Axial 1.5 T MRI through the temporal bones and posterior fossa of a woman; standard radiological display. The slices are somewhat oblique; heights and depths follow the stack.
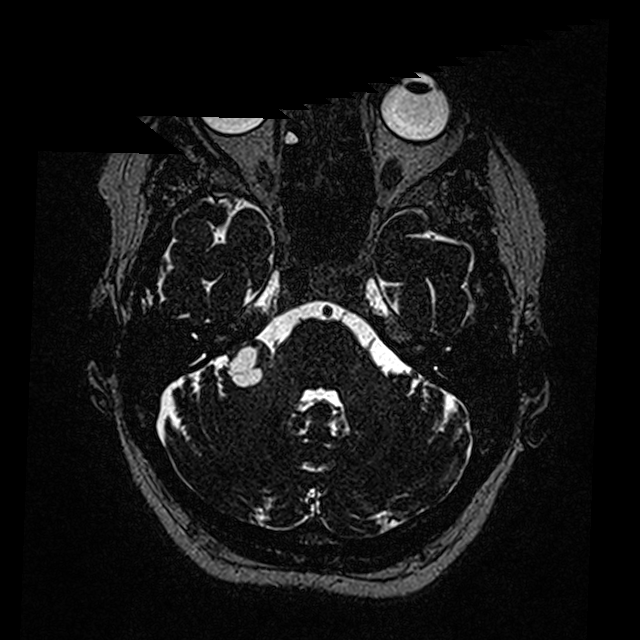
T2-weighted 3D SPACE image, slice 37/72 from the bottom; slice spacing 0.6 mm.
FINDINGS:
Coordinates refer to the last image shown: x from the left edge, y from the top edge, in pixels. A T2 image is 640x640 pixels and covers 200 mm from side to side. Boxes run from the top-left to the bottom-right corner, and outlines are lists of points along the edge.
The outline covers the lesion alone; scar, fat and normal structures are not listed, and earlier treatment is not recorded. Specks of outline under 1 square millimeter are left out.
Right vestibular schwannoma (acoustic neuroma): box left=226, top=339, right=270, bottom=387. On this slice it is 17 mm along its longest axis and 13 mm across.
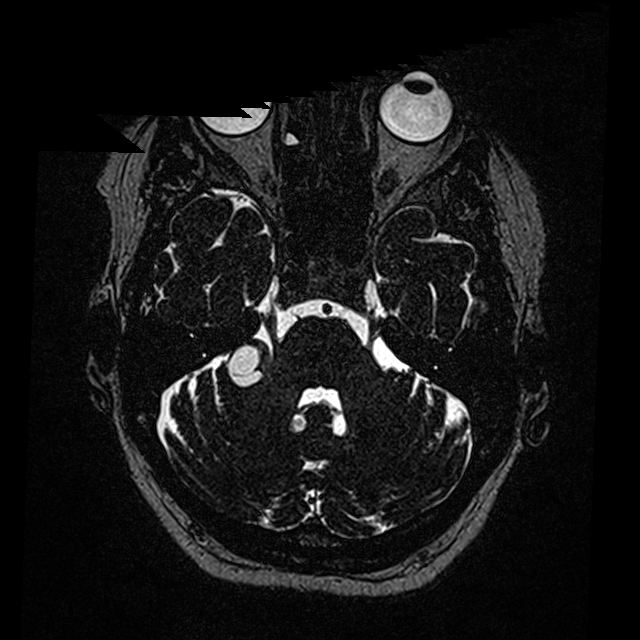
1.2 mm higher: slice 39/72.
Schwannoma, box left=226, top=338, right=272, bottom=388. On this slice it is 16 mm along its longest axis and 14 mm across.
Summary:
These levels pass through the middle part of the tumor, which is 17 mm tall in all.